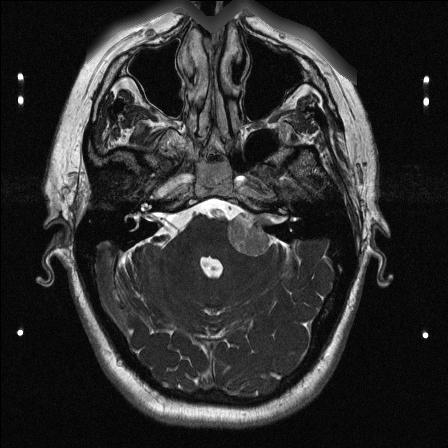
MRI through the posterior fossa, axial plane, 1.5 T. 69-year-old woman; planning study for stereotactic radiosurgery. Anterior is up and the patient's left is on the viewer's right.
CISS, slice 28 of 80 (counted upward, 1.5 mm apart).
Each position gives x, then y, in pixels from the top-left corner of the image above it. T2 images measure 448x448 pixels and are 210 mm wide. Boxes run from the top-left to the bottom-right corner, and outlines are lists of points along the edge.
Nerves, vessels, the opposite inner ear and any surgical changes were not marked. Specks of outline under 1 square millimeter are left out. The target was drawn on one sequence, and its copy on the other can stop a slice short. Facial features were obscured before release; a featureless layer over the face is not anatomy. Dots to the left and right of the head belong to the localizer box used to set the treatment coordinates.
There is a left-sided vestibular schwannoma (acoustic neuroma), outline (274, 216), (272, 218), (273, 224), (262, 225), (263, 230), (269, 234), (270, 237), (267, 249), (263, 254), (254, 257), (242, 254), (229, 243), (228, 224), (245, 211), (254, 214). Longest in-plane diameter 25 mm, perpendicular width 22 mm. It is darker than the cerebrospinal fluid.
Cochlea on the left, box [278, 208, 287, 214].
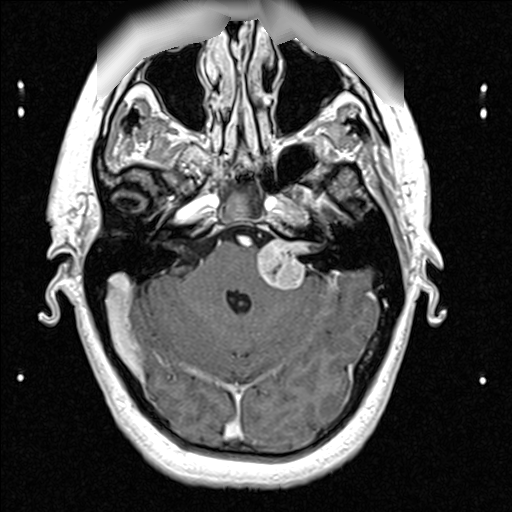
Contrast-enhanced T1-weighted image at about the same level (slice 36 of 120).
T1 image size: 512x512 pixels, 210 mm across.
The tumor on this image: outline (259, 275), (258, 253), (277, 238), (287, 242), (311, 244), (308, 247), (309, 253), (295, 256), (306, 269), (303, 282), (297, 288), (287, 291), (273, 288). Longest in-plane diameter 25 mm, perpendicular width 22 mm. It enhances and is brighter than brain.
The tumor is at its widest on T1 slice 36: 25 x 22 mm. Over all slices it is 21 mm tall, with a volume of 3.9 cm³.
At their closest over all slices, the outlines of the tumor and the cochlea are 2.7 mm apart.